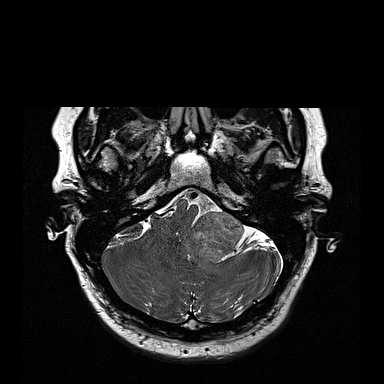
Routine clinical MRI of the inner ear region (axial, 3 T), female patient; right side of the patient on the left.
T2-weighted 3D SPACE image, slice 25/80 from the bottom; slice spacing 0.5 mm.
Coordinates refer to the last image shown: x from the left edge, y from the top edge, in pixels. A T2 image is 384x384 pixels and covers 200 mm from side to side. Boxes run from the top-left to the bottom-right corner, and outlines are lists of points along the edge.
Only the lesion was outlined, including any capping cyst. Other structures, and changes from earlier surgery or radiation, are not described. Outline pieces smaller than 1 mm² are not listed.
Acoustic neuroma (vestibular schwannoma) on the left, box {"left": 191, "top": 212, "right": 246, "bottom": 261}. It measures 29 x 26 mm on this slice (longest diameter and the width at right angles to it). It is darker than the cerebrospinal fluid.
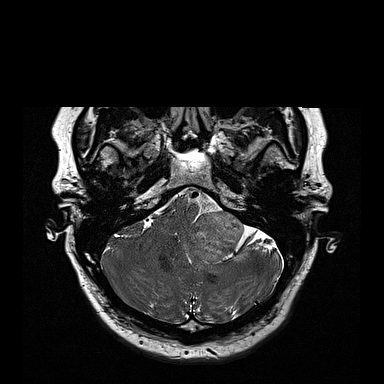
Slice 27 of 80.
Tumor: box {"left": 189, "top": 211, "right": 243, "bottom": 263}. It measures 30 x 27 mm on this slice (longest diameter and the width at right angles to it).
These levels pass through the lower part of a left acoustic neuroma (vestibular schwannoma) that spans 35 mm from bottom to top.